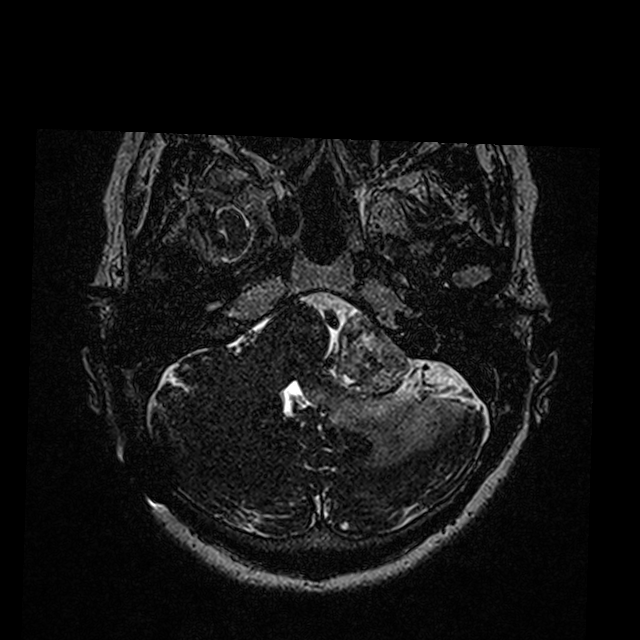
Axial 1.5 T MRI through the temporal bones and posterior fossa of a female patient; standard radiological display.
Slice 46 of 104, high-resolution T2-weighted (SPACE) (0.6 mm spacing, numbered from below).
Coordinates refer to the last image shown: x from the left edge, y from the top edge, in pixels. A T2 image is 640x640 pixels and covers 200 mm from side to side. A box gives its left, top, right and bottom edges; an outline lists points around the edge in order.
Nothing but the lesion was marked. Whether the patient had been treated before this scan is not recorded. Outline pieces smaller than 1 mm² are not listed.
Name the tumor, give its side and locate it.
Vestibular schwannoma on the left, outline [352,310], [339,335], [336,386], [355,395], [374,395], [401,380], [408,371], [408,362], [396,342], [363,314]. It measures 27 x 24 mm on this slice (longest diameter and the width at right angles to it). Its signal is lower than that of CSF on this sequence.
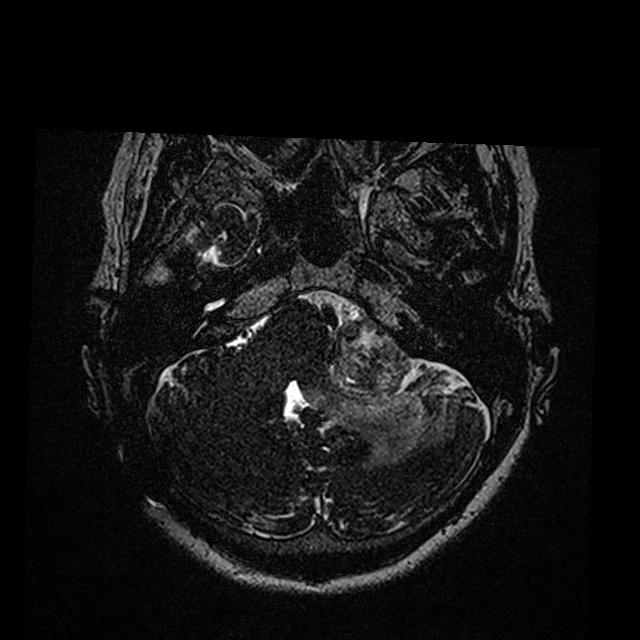
Slice 48 of 104.
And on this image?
The tumor on this image: outline [349,304], [337,332], [333,385], [361,396], [390,395], [402,385], [409,366], [408,357], [359,304]. It measures 31 x 25 mm on this slice (longest diameter and the width at right angles to it). Compared with the bright fluid it appears gray.
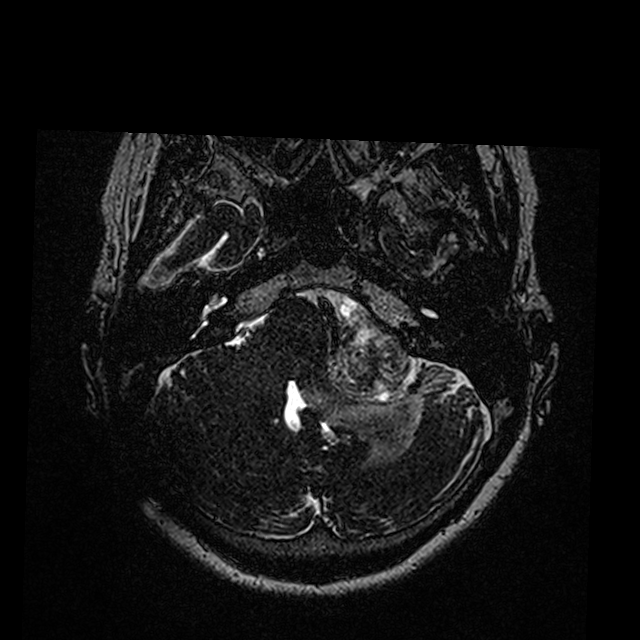
Slice 50 of 104.
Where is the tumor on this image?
The tumor on this image: outline [344,297], [339,316], [339,340], [332,358], [336,388], [343,398], [357,404], [386,403], [397,397], [411,370], [410,357], [397,340], [382,331], [364,305]. It measures 36 x 25 mm on this slice (longest diameter and the width at right angles to it).
These levels pass through the middle part of a left vestibular schwannoma that spans 44 mm from bottom to top.